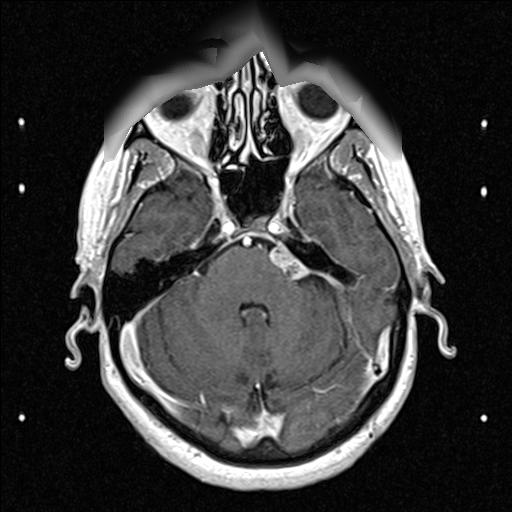
62-year-old female patient. Axial 1.5 T MRI through the skull base and posterior fossa, done to plan Gamma Knife treatment; right side of the patient on the left.
Contrast-enhanced T1-weighted, slice 41 of 120 (counted upward, 1.5 mm apart).
FINDINGS:
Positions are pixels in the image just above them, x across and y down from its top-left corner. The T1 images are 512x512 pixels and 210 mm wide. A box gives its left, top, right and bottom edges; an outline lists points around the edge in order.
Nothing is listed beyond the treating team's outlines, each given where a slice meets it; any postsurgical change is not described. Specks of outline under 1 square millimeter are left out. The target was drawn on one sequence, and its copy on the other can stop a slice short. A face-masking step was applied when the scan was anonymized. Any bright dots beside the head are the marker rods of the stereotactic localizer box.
Left vestibular schwannoma: outline (269, 255), (274, 248), (278, 246), (283, 246), (286, 248), (294, 257), (310, 270), (311, 272), (299, 279), (292, 280), (287, 276), (281, 269), (271, 262). On this slice it is 18 mm along its longest axis and 11 mm across. It is bright after contrast.
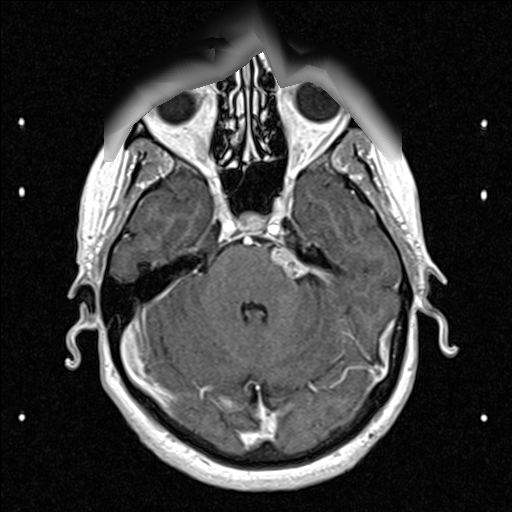
Slice 42 of 120, contrast-enhanced T1-weighted.
The tumor on this image: outline (272, 251), (275, 248), (284, 247), (293, 255), (299, 261), (308, 267), (308, 272), (293, 279), (288, 277), (282, 266), (275, 264), (272, 260), (271, 257). On this slice it is 17 mm along its longest axis and 9.6 mm across.
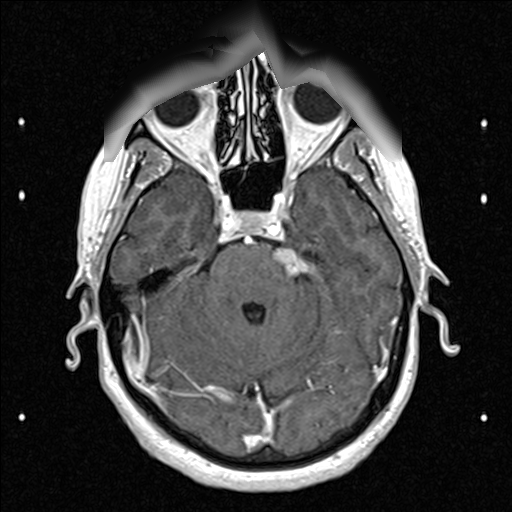
Slice 43 of 120, contrast-enhanced T1-weighted.
The tumor on this image: box [273, 249, 307, 276]. On this slice it is 15 mm along its longest axis and 9.3 mm across. It enhances strongly and fairly evenly.
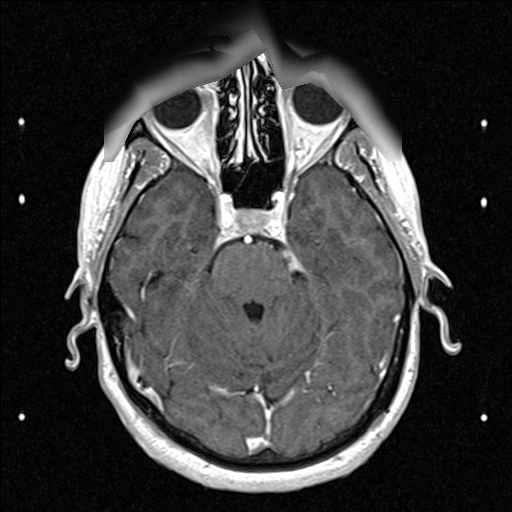
Slice 44 of 120, contrast-enhanced T1-weighted.
The tumor on this image: box [282, 250, 300, 270]. On this slice it is 9.2 mm along its longest axis and 5.7 mm across. It is bright after contrast. The tumor's outline ends on this slice.
Summary:
These levels pass through the upper part of a left vestibular schwannoma that spans 15 mm from bottom to top.